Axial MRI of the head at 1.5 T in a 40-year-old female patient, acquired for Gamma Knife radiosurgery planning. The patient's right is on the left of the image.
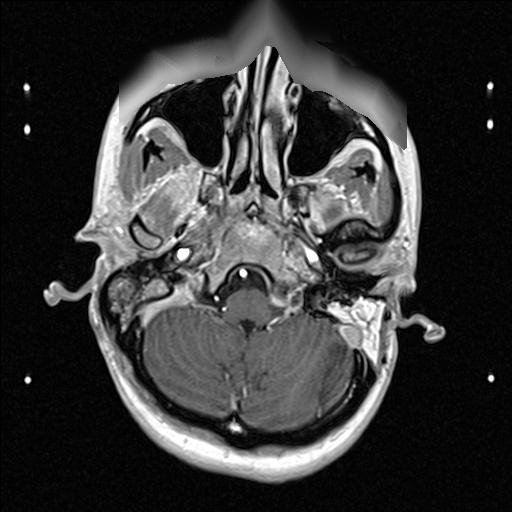
Slice 24 of 120, contrast-enhanced T1-weighted (1.5 mm spacing, numbered from below).
Findings:
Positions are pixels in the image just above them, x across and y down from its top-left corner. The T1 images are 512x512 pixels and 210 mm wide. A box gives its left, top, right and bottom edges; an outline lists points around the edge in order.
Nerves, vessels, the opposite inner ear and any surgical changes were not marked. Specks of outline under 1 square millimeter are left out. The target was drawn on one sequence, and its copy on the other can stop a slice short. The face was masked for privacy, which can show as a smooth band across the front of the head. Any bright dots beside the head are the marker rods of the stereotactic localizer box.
There is a left-sided vestibular schwannoma, box [271, 294, 283, 305]. On this slice it is 5.6 mm along its longest axis and 3.8 mm across. It is bright after contrast. This is the lowest slice with a tumor outline.
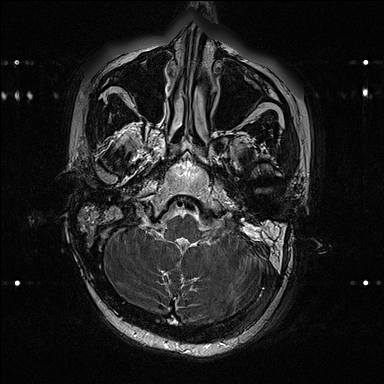
Slice 13 of 40, thin-slice T2-weighted TSE (1.5 mm spacing, numbered from below).
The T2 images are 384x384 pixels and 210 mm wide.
Schwannoma, box [199, 213, 218, 227]. On this slice it is 11 mm along its longest axis and 6.9 mm across. Compared with the bright fluid it appears gray.
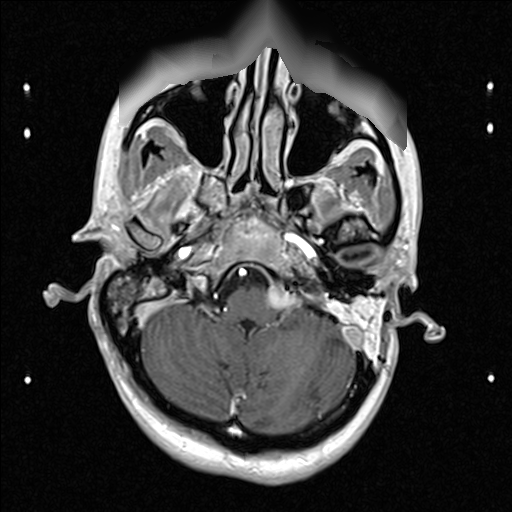
The matching contrast-enhanced T1-weighted slice (25 of 120).
Schwannoma, box [269, 286, 298, 307]. On this slice it is 13 mm along its longest axis and 8.5 mm across. Enhancement is strong and mostly uniform.
IMPRESSION:
These levels pass through the lower part of a left vestibular schwannoma that spans 18 mm from bottom to top.